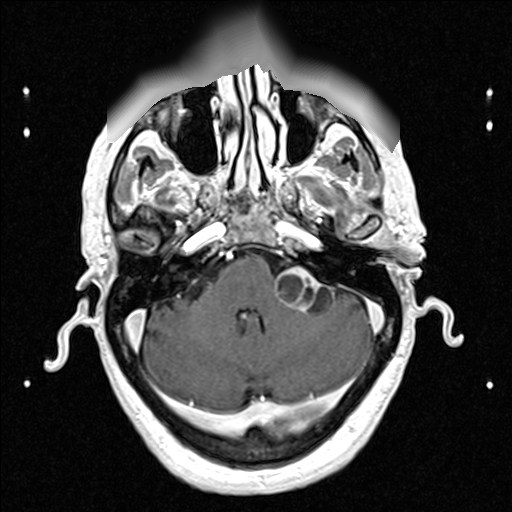
Axial MRI of the head at 1.5 T in a 63-year-old woman, acquired for Gamma Knife radiosurgery planning. The patient's right is on the left of the image.
Post-gadolinium T1-weighted image, slice 40/120 from the bottom; slice spacing 1.5 mm.
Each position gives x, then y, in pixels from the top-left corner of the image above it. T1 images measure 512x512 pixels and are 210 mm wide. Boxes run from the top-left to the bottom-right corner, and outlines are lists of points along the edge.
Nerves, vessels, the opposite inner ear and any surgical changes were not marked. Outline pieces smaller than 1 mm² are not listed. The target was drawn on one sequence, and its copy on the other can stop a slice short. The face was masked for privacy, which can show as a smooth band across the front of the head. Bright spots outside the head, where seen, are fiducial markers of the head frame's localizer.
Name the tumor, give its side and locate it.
There is a left-sided vestibular schwannoma (acoustic neuroma), box left=274, top=266, right=335, bottom=318. On this slice it is 27 mm along its longest axis and 17 mm across. A large part of the lesion stays dark after contrast.
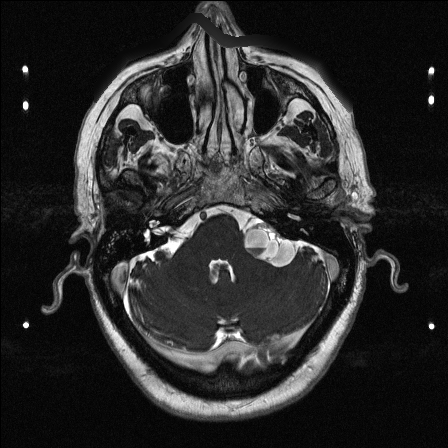
The matching thin-slice T2-weighted CISS slice (41 of 80).
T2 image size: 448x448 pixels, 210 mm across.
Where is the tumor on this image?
Schwannoma, box left=242, top=222, right=296, bottom=268. On this slice it is 27 mm along its longest axis and 17 mm across.
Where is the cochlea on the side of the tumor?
Cochlea on the left, box left=287, top=213, right=298, bottom=220.
This level passes through the middle part of the tumor, which is 28 mm tall in all.
At its closest, the tumor reaches to within a millimeter of the cochlea.